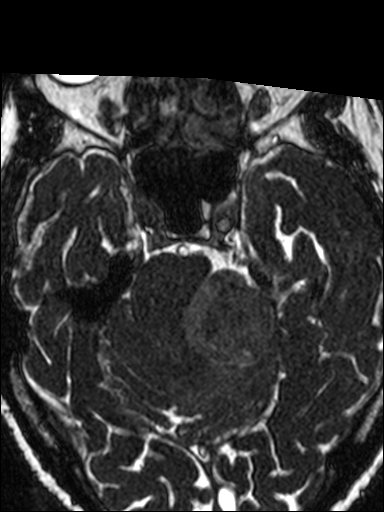
Routine clinical MRI of the inner ear region (axial, 1.5 T), male patient; right side of the patient on the left.
High-resolution T2-weighted (CISS) image, slice 64/88 from the bottom; slice spacing 0.7 mm.
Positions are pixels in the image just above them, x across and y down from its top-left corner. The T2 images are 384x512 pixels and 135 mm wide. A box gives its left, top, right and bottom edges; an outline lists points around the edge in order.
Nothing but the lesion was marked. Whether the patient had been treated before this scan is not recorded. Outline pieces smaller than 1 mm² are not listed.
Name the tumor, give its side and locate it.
On the patient's left side there is a vestibular schwannoma: outline [217, 271], [202, 281], [184, 304], [181, 318], [184, 343], [212, 367], [253, 367], [275, 347], [276, 308], [249, 286], [240, 272]. On this slice it is 36 mm along its longest axis and 34 mm across. It is darker than the cerebrospinal fluid.
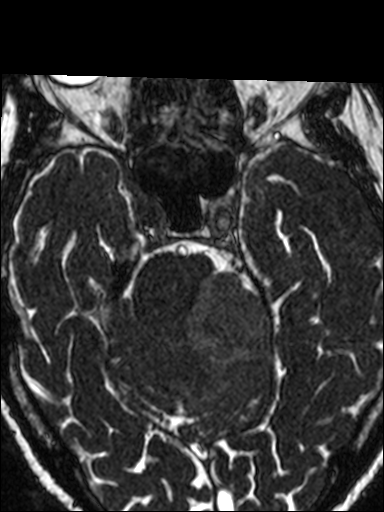
Slice 66 of 88, 1.4 mm higher.
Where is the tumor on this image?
Tumor: outline [205, 277], [185, 320], [186, 336], [195, 354], [217, 364], [269, 359], [270, 319], [264, 304], [243, 286], [236, 273], [218, 272]. On this slice it is 36 mm along its longest axis and 30 mm across. Compared with the bright fluid it appears gray.
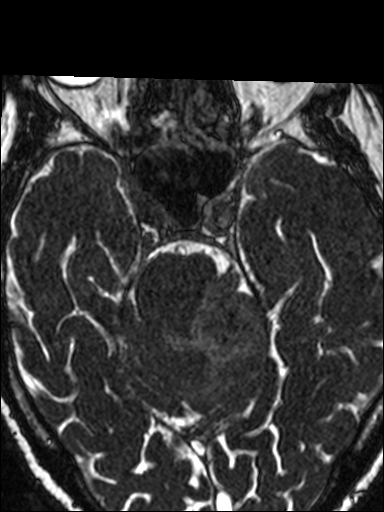
Slice 68 of 88, 1.4 mm higher.
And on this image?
Tumor: outline [236, 272], [206, 284], [192, 326], [197, 347], [212, 365], [219, 368], [248, 365], [268, 352], [264, 310], [256, 299], [237, 291], [240, 279]. On this slice it is 34 mm along its longest axis and 28 mm across. It is darker than the cerebrospinal fluid.
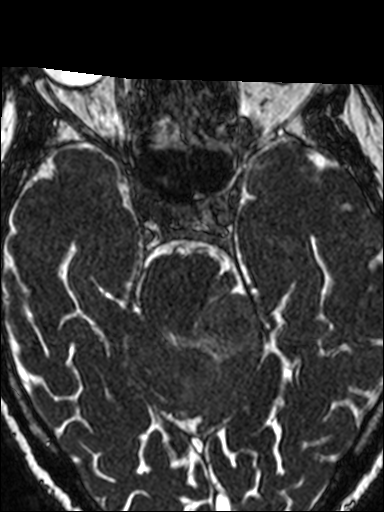
Slice 70 of 88, 1.4 mm higher.
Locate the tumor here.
Tumor: outline [232, 271], [217, 276], [210, 284], [209, 300], [197, 324], [201, 342], [218, 356], [252, 349], [258, 343], [259, 337], [258, 318], [251, 303], [232, 294], [233, 288], [238, 284]. On this slice it is 30 mm along its longest axis and 22 mm across. Compared with the bright fluid it appears gray.
These levels pass through the upper part of a left vestibular schwannoma that spans 43 mm from bottom to top.